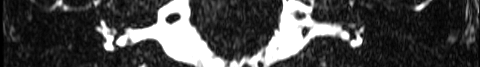
Coronal 3 T MRI through the temporal bones and posterior fossa of a man; standard radiological display.
T2-weighted, slice 38 of 85 (counted from the front, 0.3 mm apart).
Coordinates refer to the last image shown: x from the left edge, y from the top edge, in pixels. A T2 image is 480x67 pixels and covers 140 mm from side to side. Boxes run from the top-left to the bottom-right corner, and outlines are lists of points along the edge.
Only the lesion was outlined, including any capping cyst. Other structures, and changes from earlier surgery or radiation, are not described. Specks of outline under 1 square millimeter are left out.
On the patient's left side there is an acoustic neuroma (vestibular schwannoma): box left=303, top=27, right=308, bottom=36. On this slice it is 2.8 mm along its longest axis and 1.6 mm across.
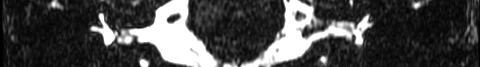
1.2 mm further back: slice 42/85.
Tumor: box left=304, top=23, right=327, bottom=38. On this slice it is 7.4 mm along its longest axis and 3.8 mm across.
These levels pass through the front part of a left acoustic neuroma (vestibular schwannoma) that spans 14 mm from front to back.